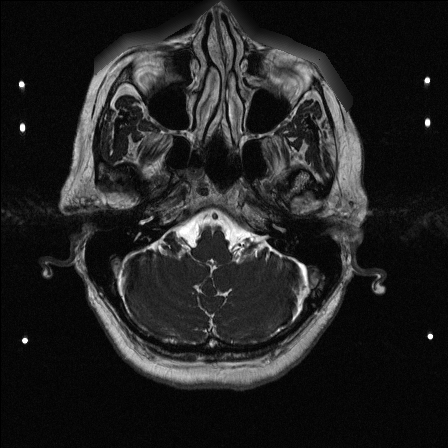
Axial MRI of the head at 1.5 T in a 71-year-old woman, acquired for Gamma Knife radiosurgery planning. The patient's right is on the left of the image.
Slice 34 of 80, thin-slice T2-weighted CISS (1.5 mm spacing, numbered from below).
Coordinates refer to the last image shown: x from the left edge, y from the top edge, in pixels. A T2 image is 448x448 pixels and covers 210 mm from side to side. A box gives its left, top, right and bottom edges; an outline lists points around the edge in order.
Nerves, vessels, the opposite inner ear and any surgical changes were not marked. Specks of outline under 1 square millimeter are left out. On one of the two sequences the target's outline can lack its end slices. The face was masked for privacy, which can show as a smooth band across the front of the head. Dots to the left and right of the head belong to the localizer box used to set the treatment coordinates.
This slice is below the outlined tumor.
The left cochlea: box {"x1": 273, "y1": 224, "x2": 281, "y2": 230}.
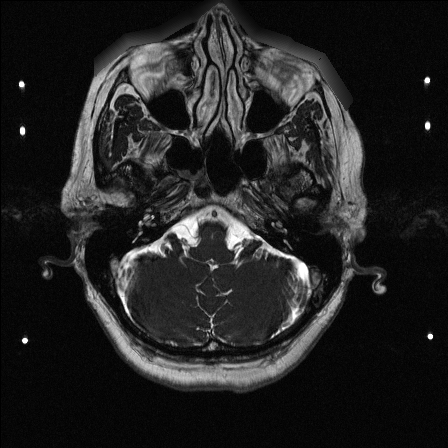
Slice 35 of 80, thin-slice T2-weighted CISS.
This slice is below the outlined tumor.
The left cochlea: 2 parts, box {"x1": 276, "y1": 221, "x2": 282, "y2": 227}; box {"x1": 271, "y1": 222, "x2": 275, "y2": 227}.
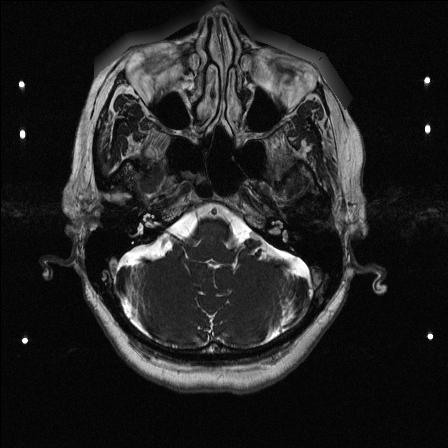
Slice 36 of 80, thin-slice T2-weighted CISS.
The left cochlea: box {"x1": 271, "y1": 220, "x2": 283, "y2": 228}.
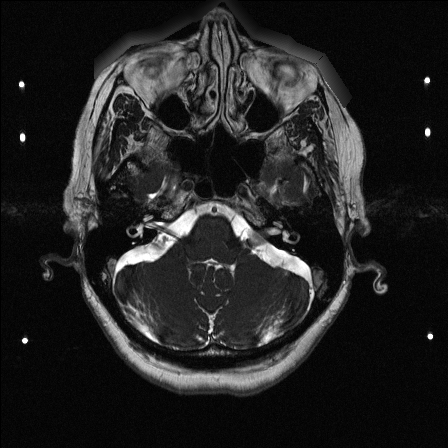
Slice 37 of 80, thin-slice T2-weighted CISS.
Vestibular schwannoma on the left, box {"x1": 249, "y1": 228, "x2": 273, "y2": 245}. It measures 12 x 7.9 mm on this slice (longest diameter and the width at right angles to it). Compared with the bright fluid it appears gray.
The left cochlea: box {"x1": 273, "y1": 222, "x2": 283, "y2": 228}.
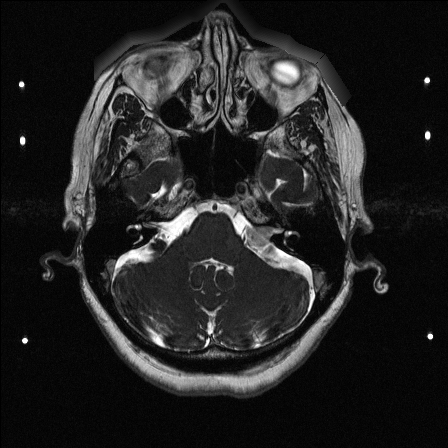
Slice 38 of 80, thin-slice T2-weighted CISS.
Schwannoma, box {"x1": 246, "y1": 227, "x2": 275, "y2": 247}. It measures 14 x 10 mm on this slice (longest diameter and the width at right angles to it). Its signal is lower than that of CSF on this sequence.
These levels pass through the lower part of the tumor, which is 12 mm tall in all.
The shortest distance from the tumor to the cochlea, over all slices, is 2.1 mm.